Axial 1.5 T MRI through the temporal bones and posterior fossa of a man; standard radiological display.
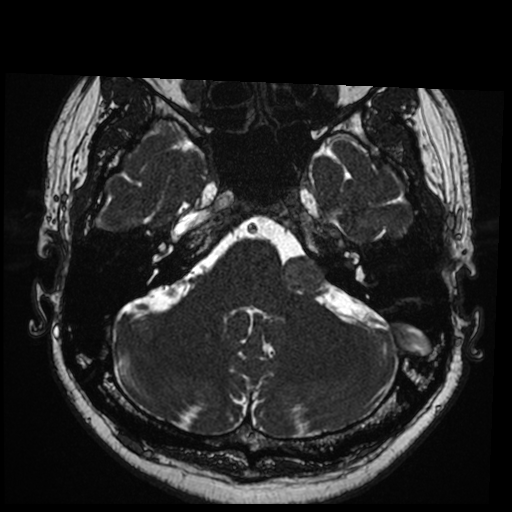
High-resolution T2-weighted (FIESTA), slice 57 of 116 (counted upward, 0.5 mm apart).
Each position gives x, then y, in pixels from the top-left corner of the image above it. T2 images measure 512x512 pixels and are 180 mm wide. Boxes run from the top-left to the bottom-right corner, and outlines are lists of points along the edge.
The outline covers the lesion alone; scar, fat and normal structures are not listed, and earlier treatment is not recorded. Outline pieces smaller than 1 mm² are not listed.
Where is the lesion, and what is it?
On the patient's left side there is an acoustic neuroma (vestibular schwannoma): outline [287, 259], [285, 265], [281, 268], [282, 282], [287, 291], [293, 295], [306, 296], [314, 293], [324, 280], [323, 271], [316, 263], [307, 257]. Longest in-plane diameter 16 mm, perpendicular width 14 mm. It is darker than the cerebrospinal fluid.
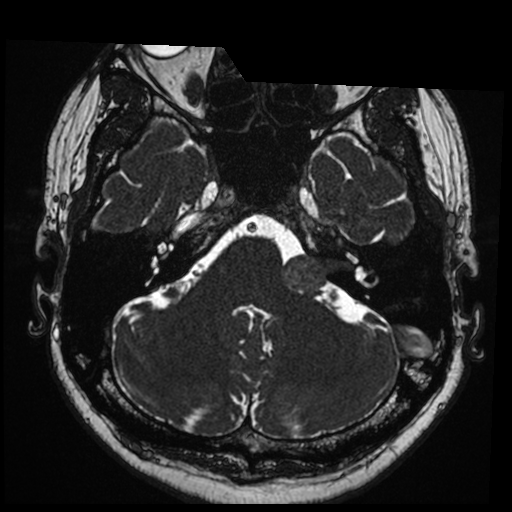
Slice 59 of 116, 1 mm higher.
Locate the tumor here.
Schwannoma, outline [281, 282], [288, 291], [294, 294], [314, 296], [324, 286], [327, 276], [334, 271], [354, 271], [355, 267], [347, 261], [323, 260], [313, 256], [298, 255], [289, 259], [281, 268]. Longest in-plane diameter 26 mm, perpendicular width 15 mm. Its signal is lower than that of CSF on this sequence.
These levels pass through the middle part of a left acoustic neuroma (vestibular schwannoma) that spans 16 mm from bottom to top.